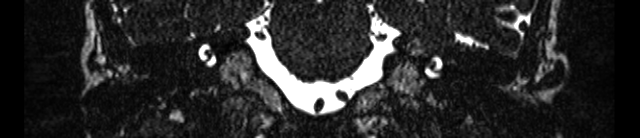
Routine clinical MRI of the inner ear region (coronal, 1.5 T), female patient; right side of the patient on the left. The slices were reformatted from a 3D acquisition.
T2-weighted, slice 32 of 69 (counted from the front, 0.4 mm apart).
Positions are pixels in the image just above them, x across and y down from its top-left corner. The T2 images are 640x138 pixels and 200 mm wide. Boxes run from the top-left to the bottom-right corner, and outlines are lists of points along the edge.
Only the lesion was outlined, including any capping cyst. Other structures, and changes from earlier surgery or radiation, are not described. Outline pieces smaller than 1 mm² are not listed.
There is a left-sided acoustic neuroma (vestibular schwannoma), box left=404, top=38, right=435, bottom=59. On this slice it is 9.8 mm along its longest axis and 7.1 mm across. Compared with the bright fluid it appears gray.
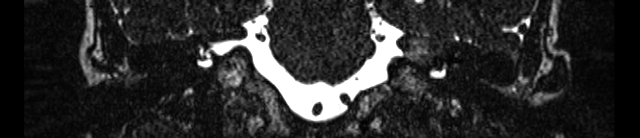
Slice 35 of 69, 1.2 mm further back.
Schwannoma, box left=403, top=38, right=441, bottom=66. On this slice it is 12 mm along its longest axis and 9 mm across.
These levels pass through the front part of the tumor, which measures 9.8 mm from front to back in all.